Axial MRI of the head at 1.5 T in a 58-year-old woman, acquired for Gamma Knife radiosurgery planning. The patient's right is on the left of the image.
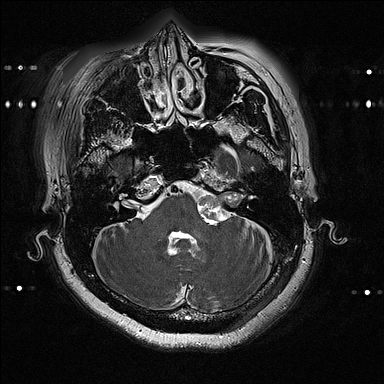
High-resolution T2-weighted, slice 18 of 40 (counted upward, 1.5 mm apart).
FINDINGS:
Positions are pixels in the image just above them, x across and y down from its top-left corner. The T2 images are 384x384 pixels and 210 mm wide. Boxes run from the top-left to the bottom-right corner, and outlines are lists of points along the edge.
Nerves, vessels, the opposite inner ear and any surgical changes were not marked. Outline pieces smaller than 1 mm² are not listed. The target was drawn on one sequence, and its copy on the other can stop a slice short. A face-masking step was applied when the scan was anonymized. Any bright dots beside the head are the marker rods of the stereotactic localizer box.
On the patient's left side there is an acoustic neuroma (vestibular schwannoma): outline (x=242, y=196), (x=239, y=203), (x=235, y=206), (x=231, y=206), (x=225, y=201), (x=222, y=203), (x=223, y=208), (x=228, y=212), (x=227, y=217), (x=224, y=220), (x=216, y=224), (x=208, y=223), (x=199, y=215), (x=197, y=211), (x=198, y=201), (x=205, y=194), (x=218, y=195), (x=227, y=191), (x=235, y=192). Longest in-plane diameter 26 mm, perpendicular width 17 mm.
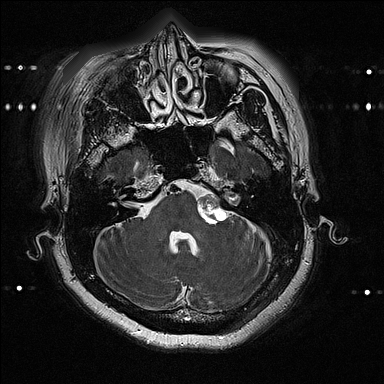
Next slice up, high-resolution T2-weighted (19 of 40).
The tumor on this image: outline (x=234, y=198), (x=232, y=205), (x=230, y=206), (x=231, y=206), (x=225, y=203), (x=223, y=204), (x=222, y=210), (x=226, y=213), (x=226, y=217), (x=222, y=221), (x=215, y=223), (x=206, y=222), (x=200, y=216), (x=197, y=210), (x=199, y=199), (x=207, y=194), (x=217, y=195), (x=225, y=192), (x=233, y=195). Longest in-plane diameter 21 mm, perpendicular width 17 mm.
IMPRESSION:
These levels pass through the middle part of a left acoustic neuroma (vestibular schwannoma) that spans 21 mm from bottom to top.